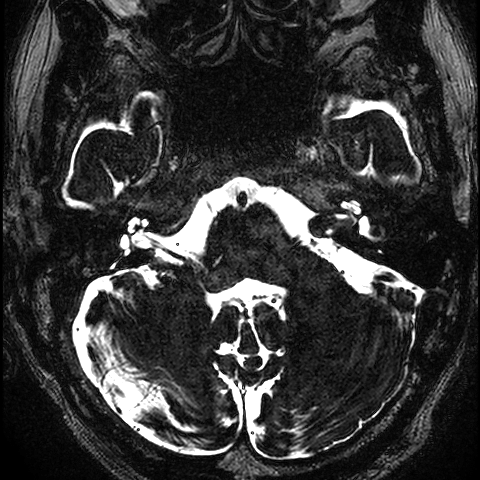
Routine clinical MRI of the inner ear region (axial, 3 T), man; right side of the patient on the left.
Slice 21 of 40, heavily T2-weighted (0.5 mm spacing, numbered from below).
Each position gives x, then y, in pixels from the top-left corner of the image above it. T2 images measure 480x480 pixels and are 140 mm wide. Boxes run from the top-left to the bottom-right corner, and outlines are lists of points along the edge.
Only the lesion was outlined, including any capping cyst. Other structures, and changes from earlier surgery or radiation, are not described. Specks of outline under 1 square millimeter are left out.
On the patient's left side there is a vestibular schwannoma: outline (308,230), (314,238), (334,237), (339,231), (350,228), (350,226), (352,226), (354,222), (348,215), (329,215), (327,213), (319,213), (311,218), (310,221), (308,221). Longest in-plane diameter 14 mm, perpendicular width 7.6 mm. Its signal is lower than that of CSF on this sequence.
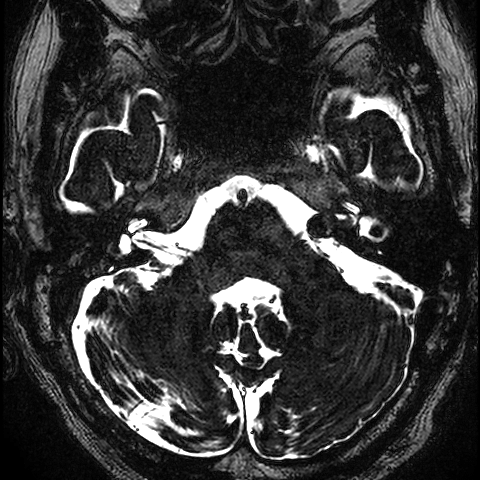
1 mm higher: slice 23/40.
Tumor: outline (307,229), (312,238), (325,238), (333,233), (347,229), (347,227), (349,227), (352,223), (352,218), (350,215), (346,214), (314,214), (307,221). Longest in-plane diameter 14 mm, perpendicular width 7.5 mm. It is darker than the cerebrospinal fluid.
These levels pass through the middle part of the tumor, which is 8 mm tall in all.